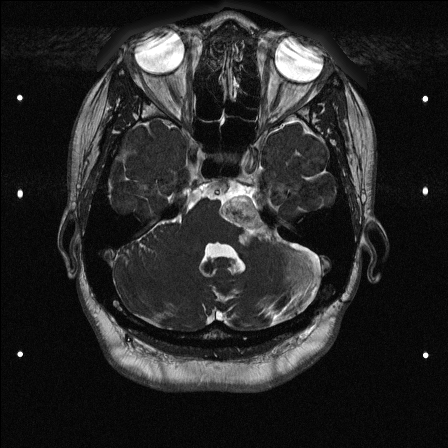
Stereotactic planning MRI (1.5 T), axial, 25-year-old woman. Standard radiological display.
Slice 21 of 80, heavily T2-weighted 3D CISS (1.5 mm spacing, numbered from below).
FINDINGS:
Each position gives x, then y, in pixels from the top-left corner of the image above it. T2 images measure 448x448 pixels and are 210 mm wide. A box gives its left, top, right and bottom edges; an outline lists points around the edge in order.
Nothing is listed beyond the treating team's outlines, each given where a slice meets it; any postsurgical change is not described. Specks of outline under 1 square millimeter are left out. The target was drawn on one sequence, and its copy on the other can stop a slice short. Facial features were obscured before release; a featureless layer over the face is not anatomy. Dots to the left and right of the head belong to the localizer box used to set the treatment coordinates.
On the patient's left side there is a vestibular schwannoma: box {"left": 219, "top": 196, "right": 262, "bottom": 230}. Longest in-plane diameter 22 mm, perpendicular width 15 mm.
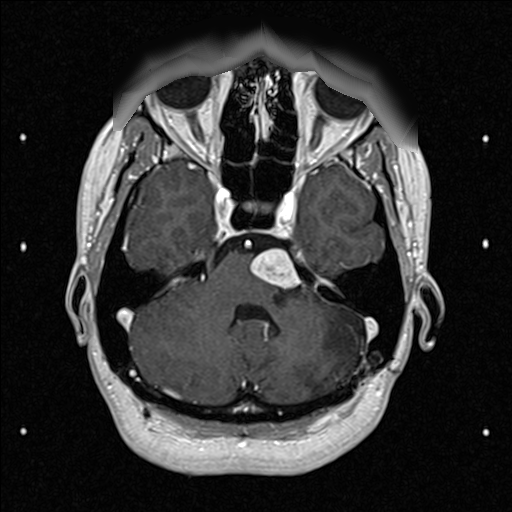
Nearly the same level, contrast-enhanced T1-weighted 3D gradient-echo, slice 42/120.
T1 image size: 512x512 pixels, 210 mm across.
Schwannoma, box {"left": 250, "top": 249, "right": 299, "bottom": 289}. Longest in-plane diameter 21 mm, perpendicular width 15 mm. It is bright after contrast.
Impression:
This level passes through the middle part of a left vestibular schwannoma that spans 24 mm from bottom to top.